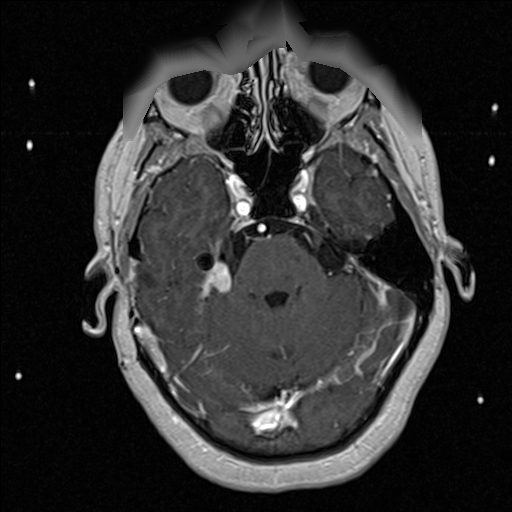
MRI through the posterior fossa, axial plane, 1.5 T. 60-year-old woman; planning study for stereotactic radiosurgery. Anterior is up and the patient's left is on the viewer's right.
Slice 37 of 120, contrast-enhanced T1-weighted 3D gradient-echo (1.5 mm spacing, numbered from below).
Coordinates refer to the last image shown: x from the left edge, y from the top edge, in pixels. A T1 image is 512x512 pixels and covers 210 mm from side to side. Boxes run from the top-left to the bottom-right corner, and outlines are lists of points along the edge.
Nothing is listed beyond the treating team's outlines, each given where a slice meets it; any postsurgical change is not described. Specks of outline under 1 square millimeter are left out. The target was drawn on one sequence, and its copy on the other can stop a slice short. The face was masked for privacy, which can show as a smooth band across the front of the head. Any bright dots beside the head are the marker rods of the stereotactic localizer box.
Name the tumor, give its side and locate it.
Vestibular schwannoma (acoustic neuroma) on the right, box {"x1": 211, "y1": 262, "x2": 231, "y2": 292}. It measures 13 x 8 mm on this slice (longest diameter and the width at right angles to it). The lesion enhances fairly homogeneously.
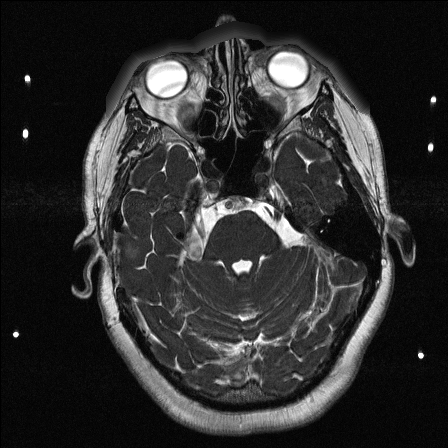
Nearly the same level, thin-slice T2-weighted CISS, slice 26/80.
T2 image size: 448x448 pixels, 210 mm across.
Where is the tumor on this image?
The tumor on this image: box {"x1": 185, "y1": 236, "x2": 202, "y2": 260}. It measures 12 x 7.5 mm on this slice (longest diameter and the width at right angles to it). Its signal is lower than that of CSF on this sequence.
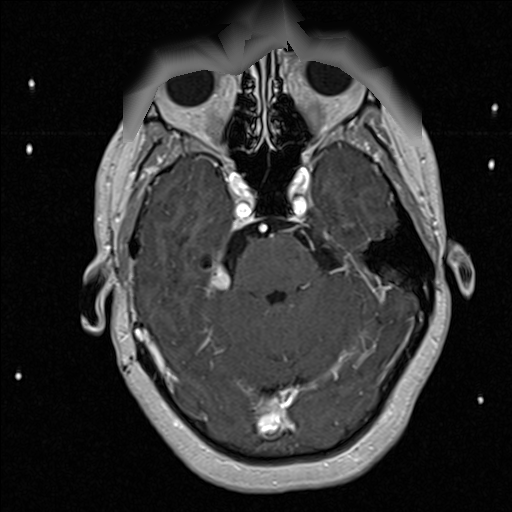
Next slice up, contrast-enhanced T1-weighted 3D gradient-echo (38 of 120).
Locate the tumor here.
The tumor on this image: box {"x1": 213, "y1": 266, "x2": 230, "y2": 290}. It measures 10 x 7.1 mm on this slice (longest diameter and the width at right angles to it). The lesion enhances.
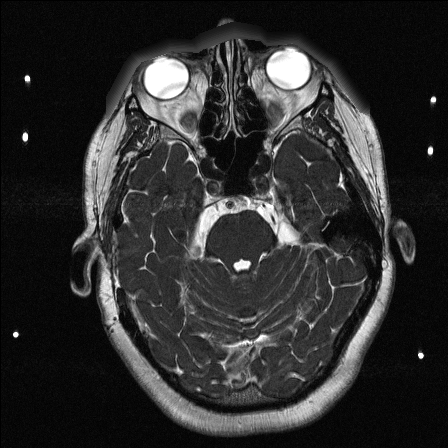
Nearly the same level, thin-slice T2-weighted CISS, slice 27/80.
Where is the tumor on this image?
The tumor on this image: box {"x1": 187, "y1": 241, "x2": 200, "y2": 257}. It measures 8 x 6.3 mm on this slice (longest diameter and the width at right angles to it).
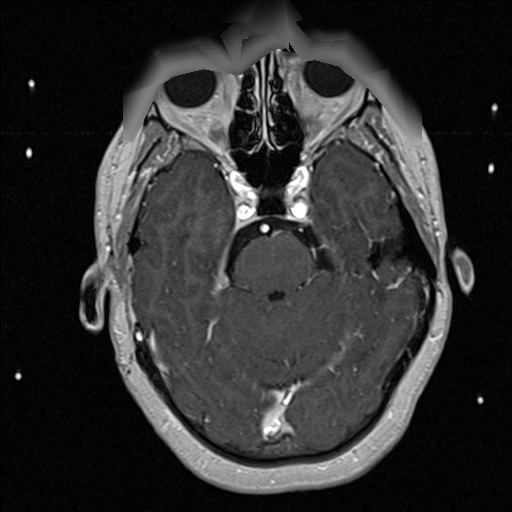
Next slice up, contrast-enhanced T1-weighted 3D gradient-echo (39 of 120).
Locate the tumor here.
The tumor on this image: box {"x1": 217, "y1": 275, "x2": 227, "y2": 284}. It measures 4.6 x 4.1 mm on this slice (longest diameter and the width at right angles to it). It is bright after contrast. This is the highest slice with a tumor outline.
These levels pass through the upper part of the tumor, which is 20 mm tall in all.